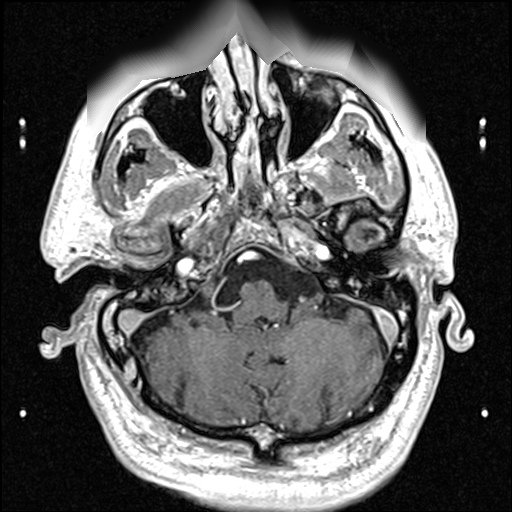
Stereotactic planning MRI (1.5 T), axial, 67-year-old man. Standard radiological display.
Post-gadolinium T1-weighted image, slice 29/120 from the bottom; slice spacing 1.5 mm.
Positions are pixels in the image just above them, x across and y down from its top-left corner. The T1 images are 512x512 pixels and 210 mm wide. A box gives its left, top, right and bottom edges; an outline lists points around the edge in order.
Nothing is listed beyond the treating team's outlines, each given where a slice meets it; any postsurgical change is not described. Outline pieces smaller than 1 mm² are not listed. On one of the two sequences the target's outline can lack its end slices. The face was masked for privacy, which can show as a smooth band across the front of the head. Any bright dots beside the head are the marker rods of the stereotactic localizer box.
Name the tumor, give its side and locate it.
On the patient's right side there is a vestibular schwannoma: box {"left": 200, "top": 283, "right": 214, "bottom": 297}. It measures 6.7 x 5.1 mm on this slice (longest diameter and the width at right angles to it). The tumor's outline begins on this slice and continues upward.
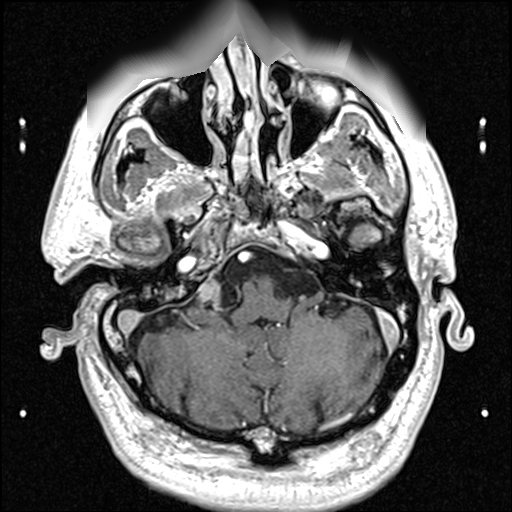
Next slice up, post-gadolinium T1-weighted (30 of 120).
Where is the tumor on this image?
Schwannoma, outline [220,286], [219,300], [217,302], [214,302], [213,300], [210,299], [205,301], [202,301], [202,298], [200,297], [200,292], [205,284], [211,283], [212,282], [215,282]. It measures 9.3 x 8.9 mm on this slice (longest diameter and the width at right angles to it). Enhancement is strong and mostly uniform.
These levels pass through the lower part of a right vestibular schwannoma that spans 22 mm from bottom to top.